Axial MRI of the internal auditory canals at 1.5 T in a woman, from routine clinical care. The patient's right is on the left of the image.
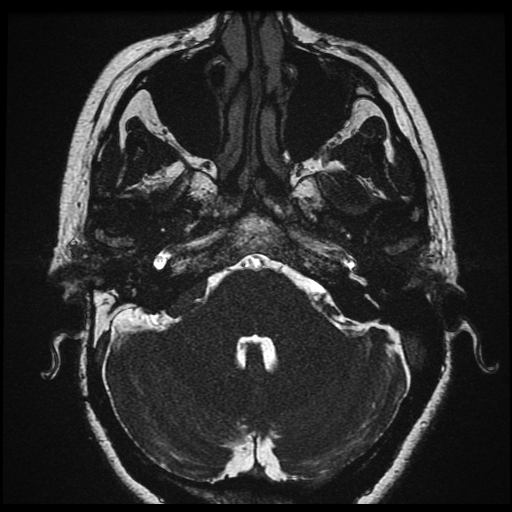
Slice 37 of 84, FIESTA (0.5 mm spacing, numbered from below).
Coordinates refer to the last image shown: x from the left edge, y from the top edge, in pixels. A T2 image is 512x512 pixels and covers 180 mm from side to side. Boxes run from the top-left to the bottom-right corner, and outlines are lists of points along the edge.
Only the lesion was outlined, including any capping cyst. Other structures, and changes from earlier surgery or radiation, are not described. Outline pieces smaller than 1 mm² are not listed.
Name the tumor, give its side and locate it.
There is a right-sided vestibular schwannoma (acoustic neuroma), outline (208, 281), (206, 279), (203, 279), (201, 282), (198, 282), (194, 287), (191, 287), (190, 289), (186, 290), (179, 296), (179, 300), (176, 302), (176, 304), (178, 306), (191, 305), (196, 298), (202, 298), (204, 296), (205, 288), (208, 284). It measures 14 x 5.5 mm on this slice (longest diameter and the width at right angles to it). It is darker than the cerebrospinal fluid.
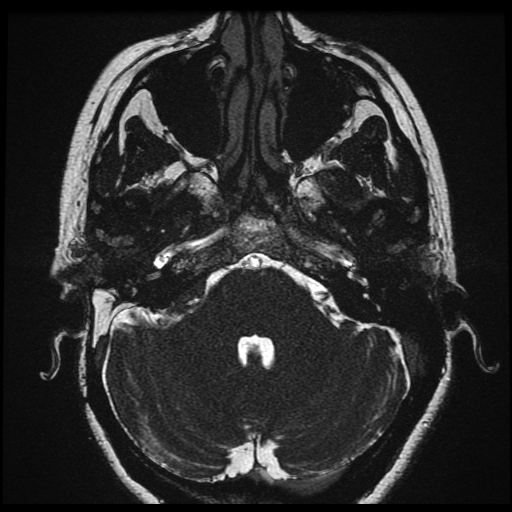
1 mm higher: slice 39/84.
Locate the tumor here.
Schwannoma, outline (205, 282), (203, 280), (198, 281), (195, 285), (191, 286), (190, 288), (186, 289), (184, 292), (177, 295), (174, 298), (174, 300), (178, 303), (184, 303), (189, 298), (201, 297), (203, 295). It measures 12 x 5.3 mm on this slice (longest diameter and the width at right angles to it).
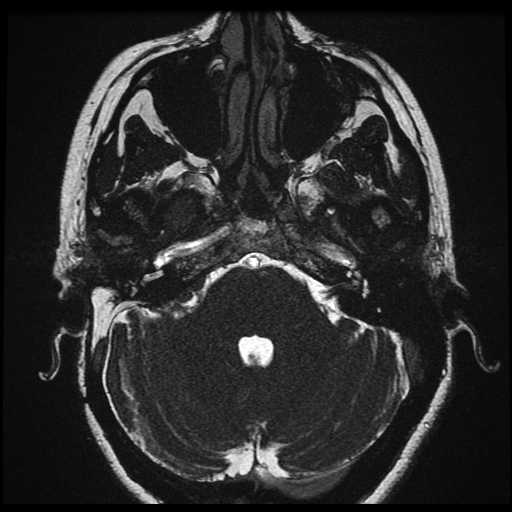
1 mm higher: slice 41/84.
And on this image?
Schwannoma, outline (205, 277), (201, 275), (198, 278), (198, 280), (194, 282), (188, 289), (177, 296), (177, 299), (181, 302), (187, 300), (195, 289), (199, 289), (202, 286). It measures 12 x 3.8 mm on this slice (longest diameter and the width at right angles to it).
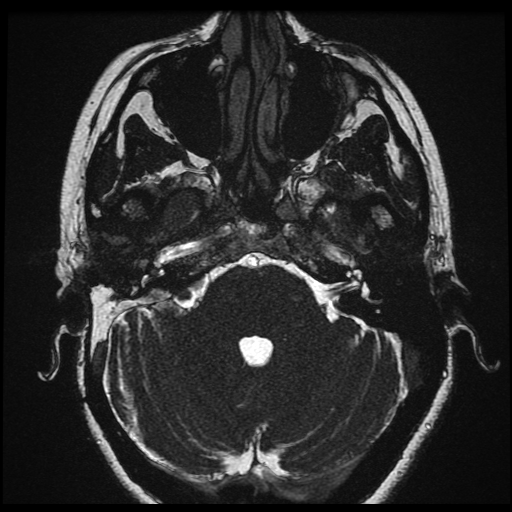
1 mm higher: slice 43/84.
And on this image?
Schwannoma, 2 parts, box [178, 290, 190, 300]; box [192, 280, 204, 290].
These levels pass through the middle part of the tumor, which is 20 mm tall in all.